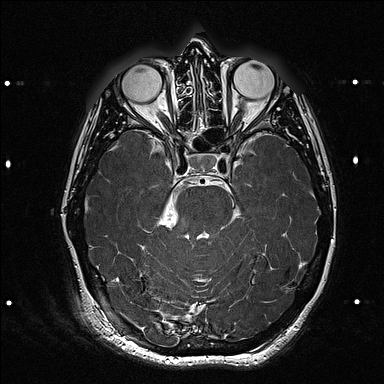
MRI through the posterior fossa, axial plane, 1.5 T. 39-year-old woman; planning study for stereotactic radiosurgery. Anterior is up and the patient's left is on the viewer's right.
T2-weighted 3D turbo spin-echo, slice 27 of 40 (counted upward, 1.5 mm apart).
FINDINGS:
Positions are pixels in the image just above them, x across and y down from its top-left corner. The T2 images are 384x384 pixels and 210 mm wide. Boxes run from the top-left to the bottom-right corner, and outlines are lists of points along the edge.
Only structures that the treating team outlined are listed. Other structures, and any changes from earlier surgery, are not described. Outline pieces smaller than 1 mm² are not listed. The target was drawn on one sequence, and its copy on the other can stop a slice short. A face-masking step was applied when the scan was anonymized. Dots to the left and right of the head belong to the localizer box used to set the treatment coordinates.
On the patient's right side there is a vestibular schwannoma: outline (x=169, y=206), (x=172, y=207), (x=176, y=215), (x=175, y=224), (x=171, y=227), (x=167, y=226), (x=163, y=221), (x=164, y=213), (x=165, y=209). On this slice it is 12 mm along its longest axis and 7.5 mm across.
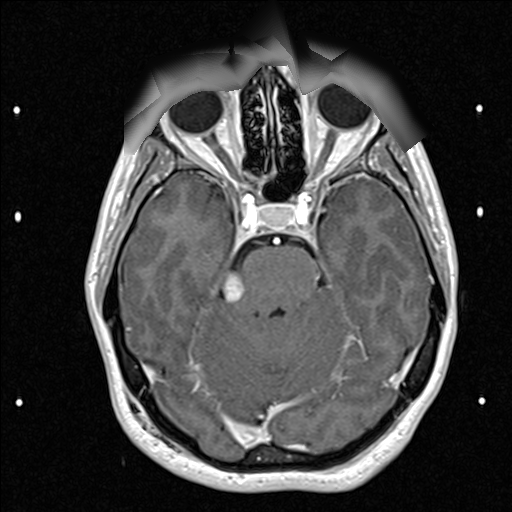
T1-weighted with contrast image at about the same level (slice 46 of 120).
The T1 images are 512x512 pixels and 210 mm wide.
Schwannoma, outline (x=230, y=272), (x=237, y=273), (x=243, y=285), (x=244, y=292), (x=241, y=298), (x=235, y=302), (x=227, y=300), (x=224, y=297), (x=223, y=294), (x=223, y=286), (x=227, y=276). On this slice it is 13 mm along its longest axis and 8.6 mm across. Enhancement is strong and mostly uniform.
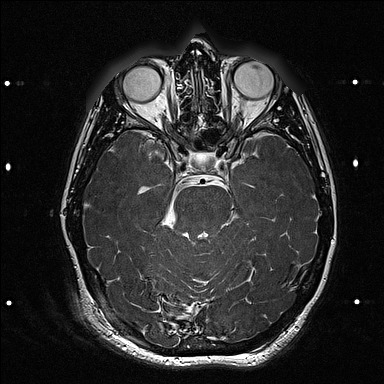
Slice 28 of 40, T2-weighted 3D turbo spin-echo.
Schwannoma, box x1=165, y1=212, x2=173, y2=223. On this slice it is 6.4 mm along its longest axis and 4.3 mm across.
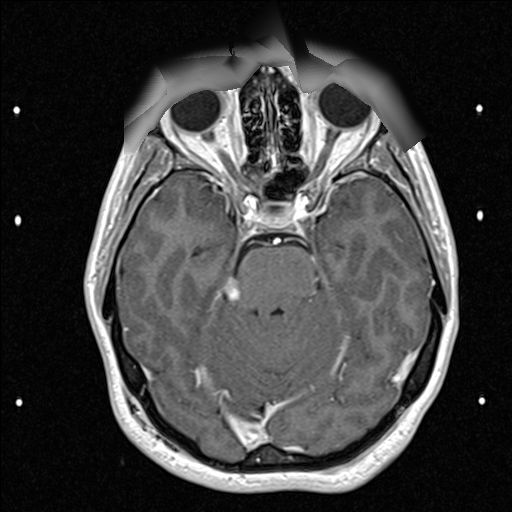
T1-weighted with contrast image at about the same level (slice 47 of 120).
Schwannoma, outline (x=230, y=278), (x=237, y=281), (x=239, y=288), (x=238, y=298), (x=235, y=300), (x=231, y=301), (x=229, y=299), (x=225, y=291), (x=225, y=286). On this slice it is 9.5 mm along its longest axis and 6 mm across. It enhances and is brighter than brain.
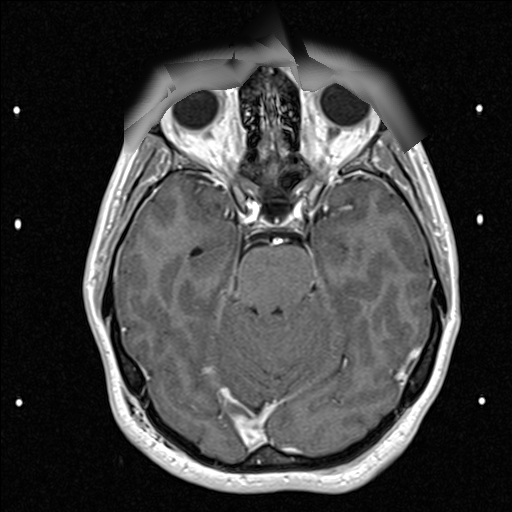
Slice 48 of 120, T1-weighted with contrast.
Schwannoma, box x1=229, y1=286, x2=234, y2=291. On this slice it is 2.1 mm along its longest axis and 1.8 mm across. The lesion enhances. This slice clips the upper edge of the tumor.
IMPRESSION:
These levels pass through the upper part of the tumor, which is 27 mm tall in all.